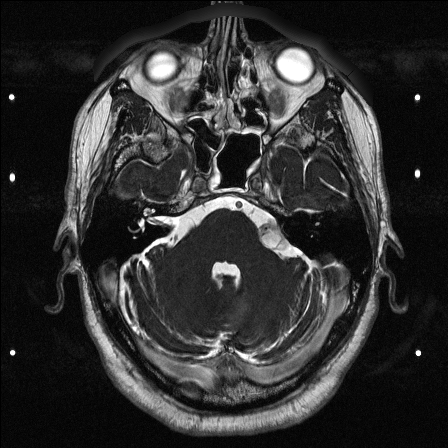
Stereotactic planning MRI (1.5 T), axial, 61-year-old man. Standard radiological display.
High-resolution T2-weighted (CISS) image, slice 42/80 from the bottom; slice spacing 1.5 mm.
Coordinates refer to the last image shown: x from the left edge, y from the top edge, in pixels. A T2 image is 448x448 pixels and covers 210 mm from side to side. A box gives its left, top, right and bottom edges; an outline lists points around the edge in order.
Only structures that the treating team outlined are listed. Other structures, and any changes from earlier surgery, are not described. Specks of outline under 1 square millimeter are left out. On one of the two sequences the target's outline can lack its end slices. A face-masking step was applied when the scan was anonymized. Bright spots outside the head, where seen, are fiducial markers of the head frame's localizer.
Vestibular schwannoma (acoustic neuroma) on the left, box left=257, top=219, right=291, bottom=250. Longest in-plane diameter 17 mm, perpendicular width 15 mm.
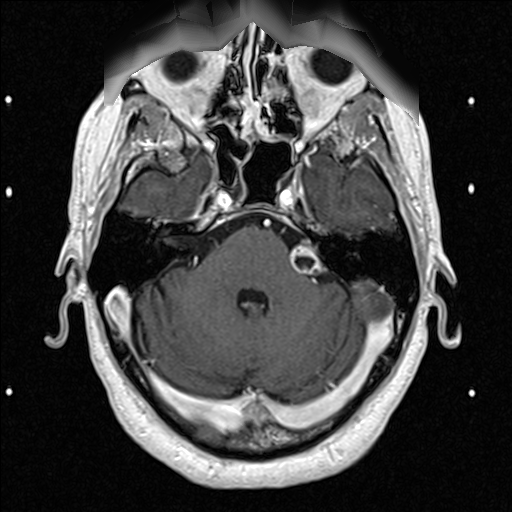
The matching contrast-enhanced T1-weighted 3D gradient-echo slice (44 of 120).
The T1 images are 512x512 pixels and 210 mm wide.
Tumor: box left=288, top=239, right=327, bottom=275. Longest in-plane diameter 17 mm, perpendicular width 14 mm. It is largely non-enhancing inside, a cystic-looking pattern.
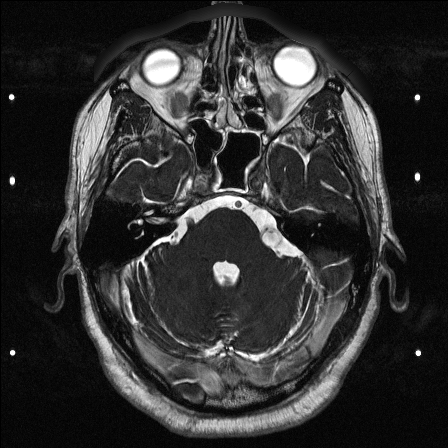
Next slice up, high-resolution T2-weighted (CISS) (43 of 80).
Tumor: box left=258, top=225, right=283, bottom=248. Longest in-plane diameter 12 mm, perpendicular width 11 mm.
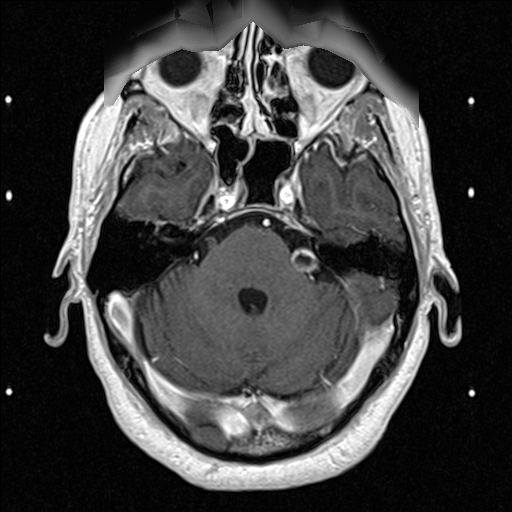
The matching contrast-enhanced T1-weighted 3D gradient-echo slice (45 of 120).
Tumor: box left=290, top=248, right=317, bottom=273. Longest in-plane diameter 12 mm, perpendicular width 10 mm.
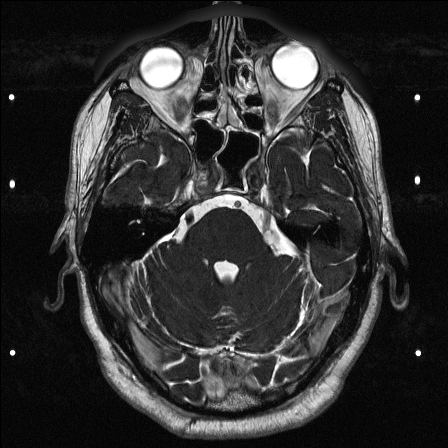
Next slice up, high-resolution T2-weighted (CISS) (44 of 80).
Tumor: box left=261, top=228, right=279, bottom=247. Longest in-plane diameter 9.1 mm, perpendicular width 8.4 mm.
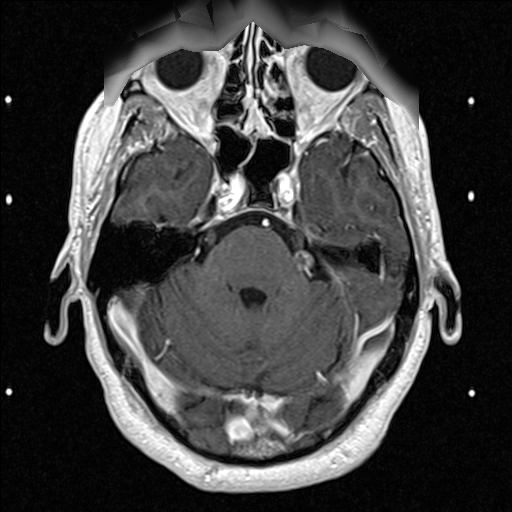
The matching contrast-enhanced T1-weighted 3D gradient-echo slice (46 of 120).
Tumor: box left=294, top=250, right=313, bottom=272. Longest in-plane diameter 8.9 mm, perpendicular width 7.9 mm. The lesion enhances. The tumor's outline ends on this slice.
These levels pass through the upper part of the tumor, which is 15 mm tall in all.